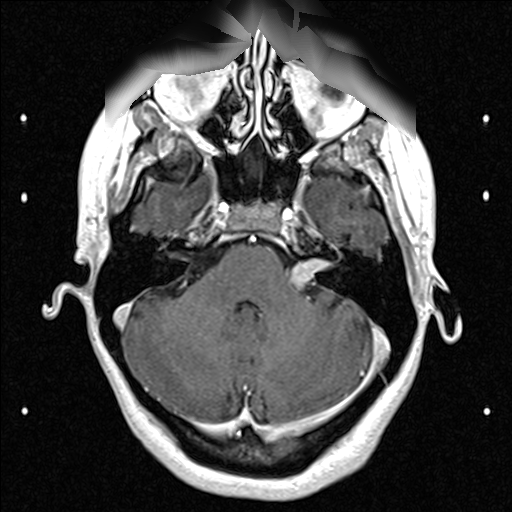
Axial MRI of the head at 1.5 T in a 39-year-old female patient, acquired for Gamma Knife radiosurgery planning. The patient's right is on the left of the image.
Post-gadolinium T1-weighted image, slice 43/120 from the bottom; slice spacing 1.5 mm.
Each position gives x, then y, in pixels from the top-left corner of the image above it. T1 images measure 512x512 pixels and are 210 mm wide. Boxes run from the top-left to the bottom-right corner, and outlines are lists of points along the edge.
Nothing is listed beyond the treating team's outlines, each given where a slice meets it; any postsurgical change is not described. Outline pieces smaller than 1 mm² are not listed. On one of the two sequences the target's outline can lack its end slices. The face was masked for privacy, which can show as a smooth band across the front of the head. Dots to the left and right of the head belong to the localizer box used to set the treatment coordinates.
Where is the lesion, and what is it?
Vestibular schwannoma on the left, outline (x=325, y=264), (x=324, y=268), (x=317, y=271), (x=313, y=277), (x=307, y=281), (x=303, y=288), (x=299, y=289), (x=295, y=286), (x=292, y=280), (x=290, y=273), (x=292, y=268), (x=295, y=265), (x=307, y=261), (x=315, y=259), (x=322, y=260). Longest in-plane diameter 15 mm, perpendicular width 9.2 mm. It enhances strongly and fairly evenly.
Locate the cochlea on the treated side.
Left cochlea: box x1=329, y1=255, x2=336, y2=261.
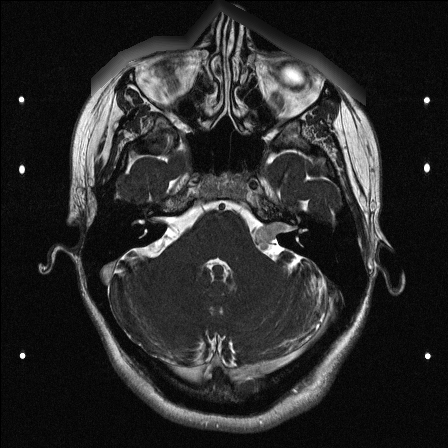
The matching CISS slice (34 of 80).
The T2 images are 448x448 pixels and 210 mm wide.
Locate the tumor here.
The tumor on this image: outline (x=284, y=224), (x=287, y=228), (x=285, y=231), (x=278, y=234), (x=275, y=239), (x=271, y=242), (x=267, y=250), (x=264, y=251), (x=260, y=248), (x=255, y=237), (x=256, y=231), (x=258, y=229), (x=269, y=224), (x=277, y=222), (x=281, y=222). Longest in-plane diameter 16 mm, perpendicular width 9.8 mm. Its signal is lower than that of CSF on this sequence.
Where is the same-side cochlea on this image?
Left cochlea: box x1=289, y1=219, x2=295, y2=224.
This level passes through the lower part of a left vestibular schwannoma that spans 15 mm from bottom to top.
The shortest distance from the tumor to the cochlea, over all slices, is 2.6 mm.